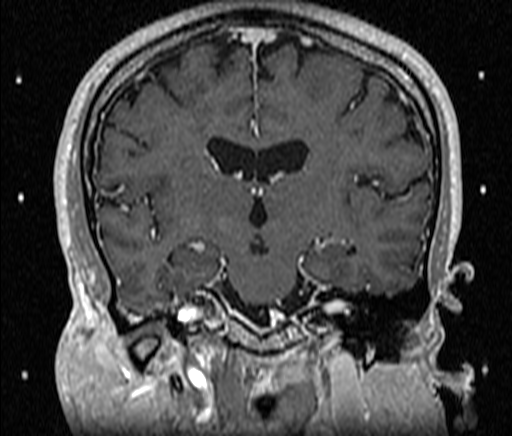
62-year-old male patient. Coronal views rebuilt from the axial 3D planning MRI (1.5 T), patient's right on the left.
Post-gadolinium T1-weighted, coronal plane 1 of 3, front to back.
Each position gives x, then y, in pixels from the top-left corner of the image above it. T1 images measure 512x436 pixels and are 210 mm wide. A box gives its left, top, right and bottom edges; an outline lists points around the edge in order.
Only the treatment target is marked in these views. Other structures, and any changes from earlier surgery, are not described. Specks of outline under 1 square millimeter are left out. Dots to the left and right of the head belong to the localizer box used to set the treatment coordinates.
Left vestibular schwannoma (acoustic neuroma): box x1=324, y1=301, x2=347, y2=314. It measures 9.4 mm from side to side and 5.3 mm from top to bottom in this plane. It is bright after contrast.
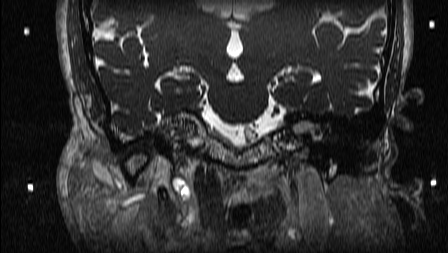
Heavily T2-weighted 3D CISS, same coronal plane.
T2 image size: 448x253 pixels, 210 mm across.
The tumor on this image: box x1=292, y1=122, x2=312, y2=133. It measures 9.4 mm from side to side and 5.2 mm from top to bottom in this plane. Compared with the bright fluid it appears gray.
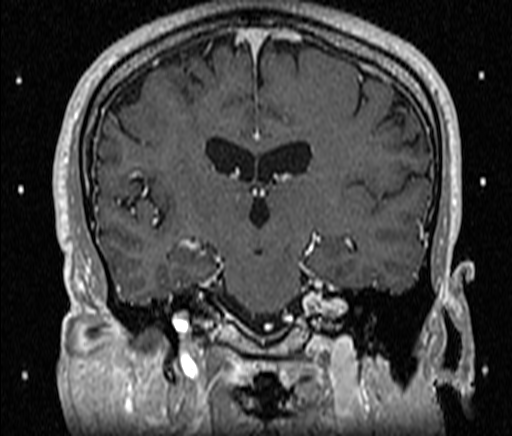
Post-gadolinium T1-weighted, coronal plane 2 of 3, front to back.
The tumor on this image: box x1=302, y1=292, x2=348, y2=317. It measures 19 mm from side to side and 10 mm from top to bottom in this plane. It enhances unevenly, with darker areas inside.
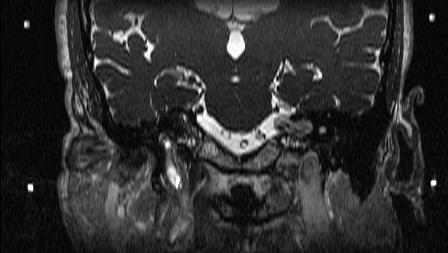
Heavily T2-weighted 3D CISS, same coronal plane.
The tumor on this image: box x1=273, y1=115, x2=313, y2=136. It measures 19 mm from side to side and 9.8 mm from top to bottom in this plane.
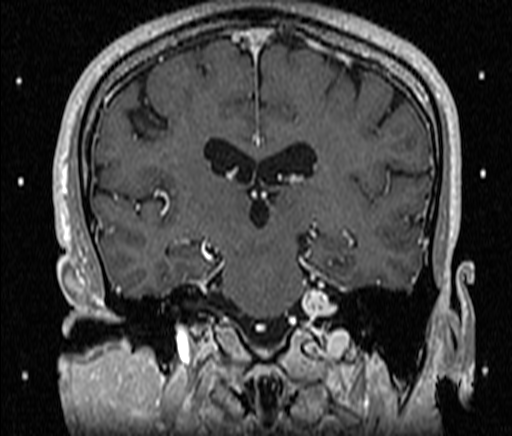
Post-gadolinium T1-weighted, coronal plane 3 of 3, front to back.
The tumor on this image: box x1=302, y1=289, x2=337, y2=320. It measures 14 mm from side to side and 13 mm from top to bottom in this plane.
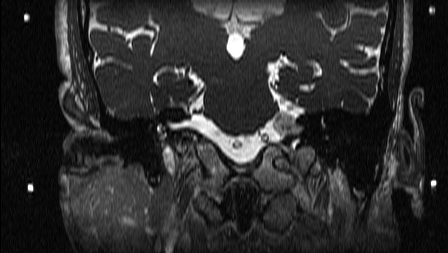
Heavily T2-weighted 3D CISS, same coronal plane.
The tumor on this image: box x1=273, y1=112, x2=304, y2=138. It measures 15 mm from side to side and 12 mm from top to bottom in this plane.
Overall extent on T1: 20 mm transverse, 15 mm anteroposterior, 14 mm craniocaudal. Volume 1.3 cm³.